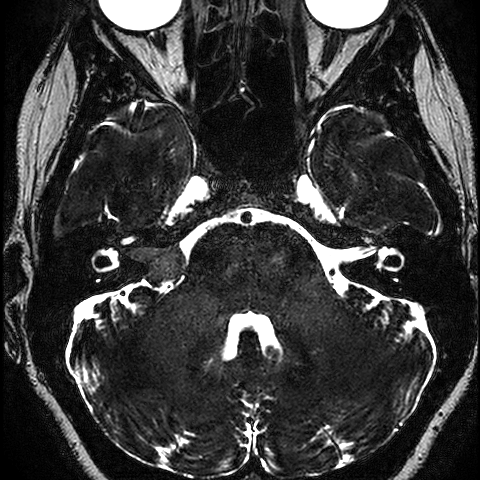
Routine clinical MRI of the inner ear region (axial, 3 T), female patient; right side of the patient on the left.
Slice 30 of 50, T2-weighted 3D DRIVE (0.5 mm spacing, numbered from below).
FINDINGS:
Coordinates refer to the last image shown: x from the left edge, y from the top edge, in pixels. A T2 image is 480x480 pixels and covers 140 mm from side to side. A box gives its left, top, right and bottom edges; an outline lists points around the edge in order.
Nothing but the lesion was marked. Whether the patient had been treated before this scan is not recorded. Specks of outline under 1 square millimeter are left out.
There is a right-sided acoustic neuroma (vestibular schwannoma), box (x1=119 y1=245 x2=185 y2=286). Longest in-plane diameter 20 mm, perpendicular width 13 mm. Its signal is lower than that of CSF on this sequence.
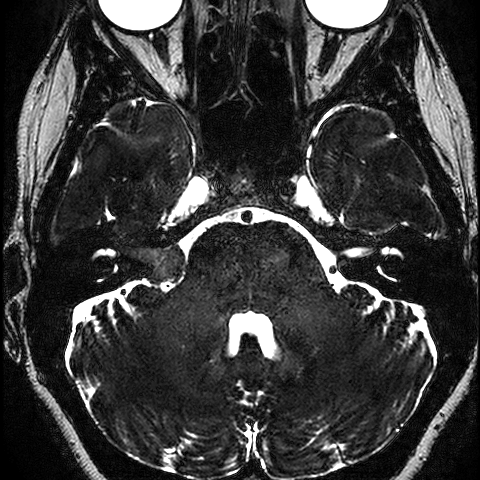
1 mm higher: slice 32/50.
Tumor: box (x1=122 y1=245 x2=187 y2=284). Longest in-plane diameter 20 mm, perpendicular width 12 mm. Compared with the bright fluid it appears gray.
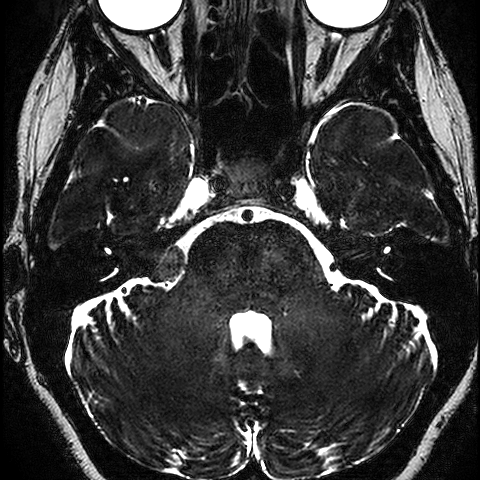
1 mm higher: slice 34/50.
Tumor: box (x1=138 y1=247 x2=184 y2=283). Longest in-plane diameter 14 mm, perpendicular width 12 mm.
Impression:
Right acoustic neuroma (vestibular schwannoma), 20 x 13 mm at its widest on T2, 12 mm craniocaudally; volume 0.90 cm³.